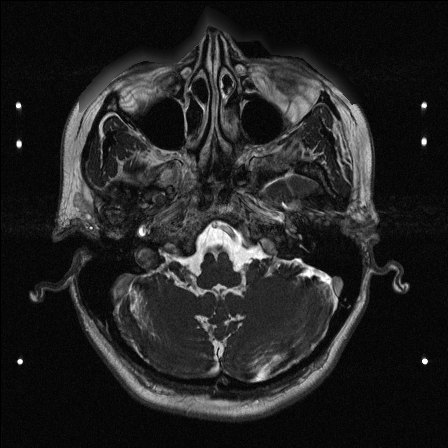
Axial MRI of the head at 1.5 T in a 53-year-old woman, acquired for Gamma Knife radiosurgery planning. The patient's right is on the left of the image.
CISS image, slice 22/80 from the bottom; slice spacing 1.5 mm.
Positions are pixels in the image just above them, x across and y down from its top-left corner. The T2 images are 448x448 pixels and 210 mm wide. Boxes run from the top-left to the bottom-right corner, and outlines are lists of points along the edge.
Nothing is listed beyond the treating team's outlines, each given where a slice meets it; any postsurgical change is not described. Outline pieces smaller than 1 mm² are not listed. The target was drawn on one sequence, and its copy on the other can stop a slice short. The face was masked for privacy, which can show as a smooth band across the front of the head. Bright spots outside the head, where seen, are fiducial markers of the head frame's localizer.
Vestibular schwannoma on the left, box [262, 239, 276, 254]. On this slice it is 8.6 mm along its longest axis and 5.6 mm across. It is darker than the cerebrospinal fluid.
This level passes through the lower part of a left vestibular schwannoma that spans 12 mm from bottom to top.